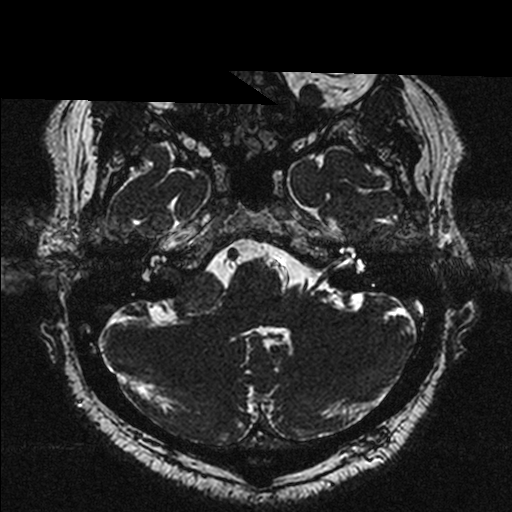
Routine MRI of the internal auditory meatuses and cerebellopontine angles, axial plane, 1.5 T, man. The patient's left is on the viewer's right.
Slice 19 of 40, T2-weighted (0.8 mm spacing, numbered from below).
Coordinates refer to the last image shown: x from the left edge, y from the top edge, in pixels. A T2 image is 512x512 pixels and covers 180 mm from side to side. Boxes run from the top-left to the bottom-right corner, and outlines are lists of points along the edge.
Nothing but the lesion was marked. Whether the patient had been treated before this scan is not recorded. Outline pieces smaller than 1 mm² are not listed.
There is a right-sided acoustic neuroma (vestibular schwannoma), outline (159, 271), (159, 278), (166, 280), (171, 285), (173, 303), (182, 315), (208, 315), (218, 309), (224, 301), (223, 284), (212, 272), (184, 274), (171, 266), (165, 266). Longest in-plane diameter 25 mm, perpendicular width 18 mm. Compared with the bright fluid it appears gray.
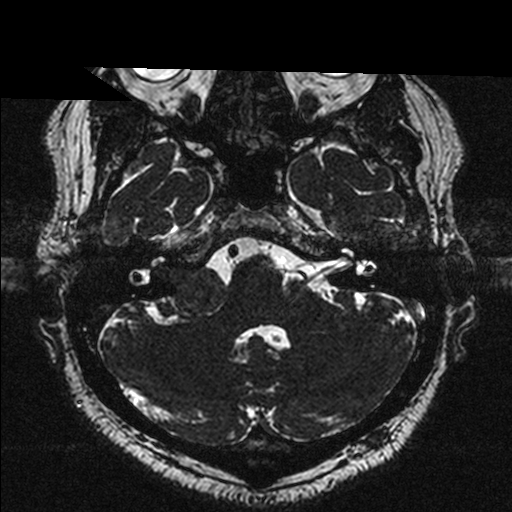
1.5 mm higher: slice 21/40.
Tumor: outline (155, 267), (157, 278), (172, 287), (171, 303), (181, 313), (210, 315), (222, 307), (226, 299), (226, 287), (213, 269), (209, 267), (186, 269), (168, 265). Longest in-plane diameter 27 mm, perpendicular width 19 mm. Compared with the bright fluid it appears gray.
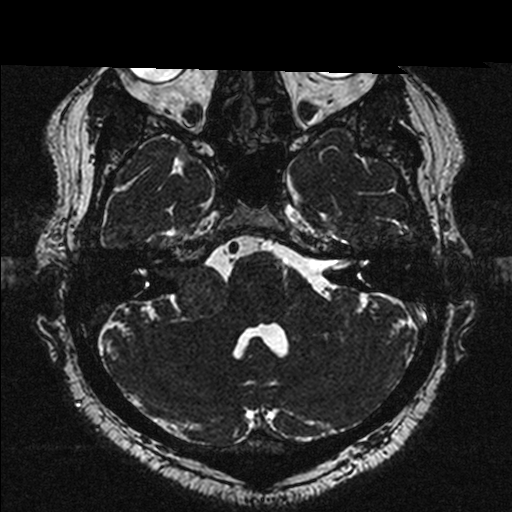
1.5 mm higher: slice 23/40.
Tumor: outline (154, 269), (155, 273), (174, 283), (177, 303), (185, 317), (209, 318), (226, 308), (228, 289), (222, 277), (211, 267). Longest in-plane diameter 29 mm, perpendicular width 20 mm. Its signal is lower than that of CSF on this sequence.
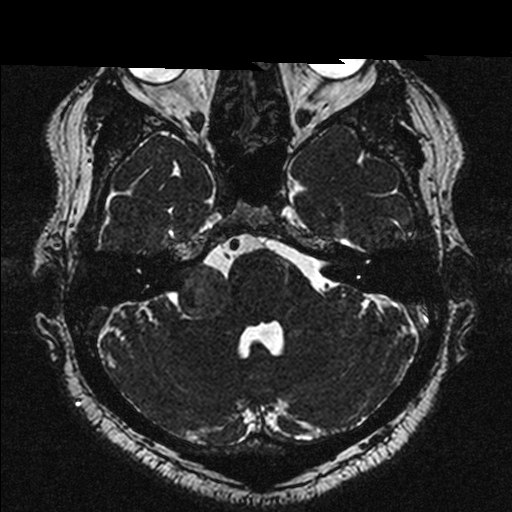
1.5 mm higher: slice 25/40.
Tumor: outline (197, 263), (193, 267), (180, 270), (180, 279), (183, 286), (178, 292), (178, 304), (182, 313), (189, 314), (191, 317), (206, 318), (223, 309), (228, 297), (228, 285), (220, 271), (206, 264). Longest in-plane diameter 20 mm, perpendicular width 20 mm. Its signal is lower than that of CSF on this sequence.
Right acoustic neuroma (vestibular schwannoma), 29 x 20 mm at its widest on T2, 20 mm craniocaudally; volume 3.7 cm³.